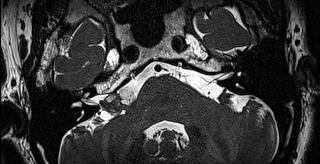
Axial 3 T MRI through the temporal bones and posterior fossa of a male patient; standard radiological display.
Heavily T2-weighted image, slice 45/80 from the bottom; slice spacing 0.5 mm.
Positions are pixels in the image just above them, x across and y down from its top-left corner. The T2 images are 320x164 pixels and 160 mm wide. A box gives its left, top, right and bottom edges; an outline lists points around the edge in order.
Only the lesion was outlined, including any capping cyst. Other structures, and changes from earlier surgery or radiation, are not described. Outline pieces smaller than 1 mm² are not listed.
On the patient's right side there is an acoustic neuroma (vestibular schwannoma): outline (100 100), (100 105), (102 106), (103 110), (110 113), (117 113), (122 110), (129 109), (127 105), (122 104), (120 97), (114 93), (108 94), (108 96), (106 96), (104 100). Longest in-plane diameter 15 mm, perpendicular width 10 mm. It is darker than the cerebrospinal fluid.
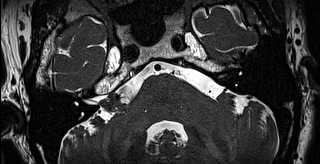
1 mm higher: slice 47/80.
The tumor on this image: outline (99 102), (99 105), (102 106), (103 108), (105 108), (105 110), (107 110), (107 112), (115 112), (115 111), (125 112), (125 110), (127 110), (127 104), (121 103), (120 96), (117 93), (110 93), (105 99), (102 99). Longest in-plane diameter 14 mm, perpendicular width 10 mm.
The tumor is at its widest on slice 45: 15 x 10 mm. Over all slices it is 12 mm tall, with a volume of 0.65 cm³.